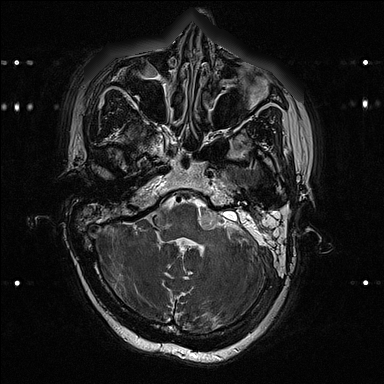
Axial MRI of the head at 1.5 T in a 40-year-old female patient, acquired for Gamma Knife radiosurgery planning. The patient's right is on the left of the image.
Slice 17 of 40, thin-slice T2-weighted TSE (1.5 mm spacing, numbered from below).
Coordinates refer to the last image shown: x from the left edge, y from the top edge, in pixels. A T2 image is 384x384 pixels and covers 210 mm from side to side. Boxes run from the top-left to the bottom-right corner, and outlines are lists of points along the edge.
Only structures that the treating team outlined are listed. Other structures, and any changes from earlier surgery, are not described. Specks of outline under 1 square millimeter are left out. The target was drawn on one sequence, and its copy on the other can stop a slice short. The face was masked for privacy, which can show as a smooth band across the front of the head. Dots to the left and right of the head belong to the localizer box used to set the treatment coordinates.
Left vestibular schwannoma: outline (224,220), (222,224), (217,225), (211,228), (202,226), (200,225), (199,220), (200,213), (202,207), (208,207), (215,213), (223,217). Longest in-plane diameter 14 mm, perpendicular width 11 mm. Its signal is lower than that of CSF on this sequence.
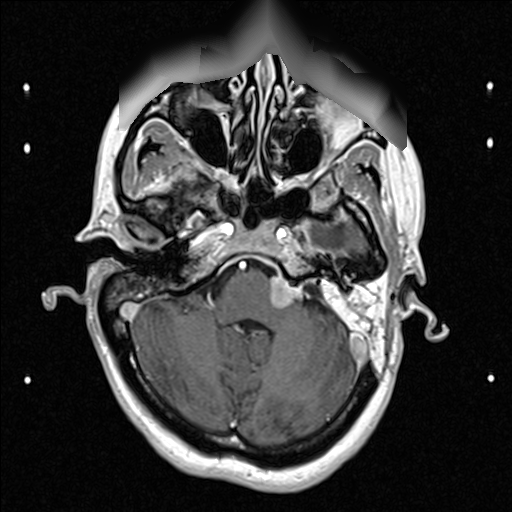
The matching contrast-enhanced T1-weighted 3D gradient-echo slice (29 of 120).
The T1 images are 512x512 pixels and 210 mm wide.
The tumor on this image: outline (274,279), (278,278), (283,278), (287,281), (290,287), (302,292), (302,298), (301,301), (294,302), (285,307), (279,307), (272,304), (271,288). Longest in-plane diameter 14 mm, perpendicular width 12 mm. Enhancement is strong and mostly uniform.
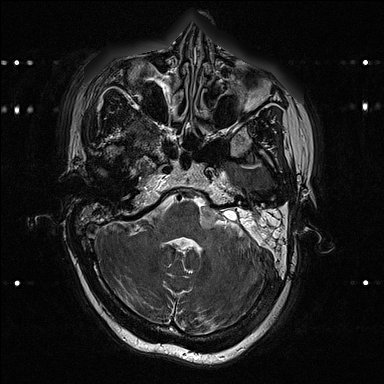
Slice 18 of 40, thin-slice T2-weighted TSE.
The tumor on this image: outline (223,216), (222,221), (217,221), (211,226), (204,226), (201,223), (200,215), (203,205), (206,203), (210,204), (213,210), (219,213). Longest in-plane diameter 14 mm, perpendicular width 11 mm. Its signal is lower than that of CSF on this sequence.
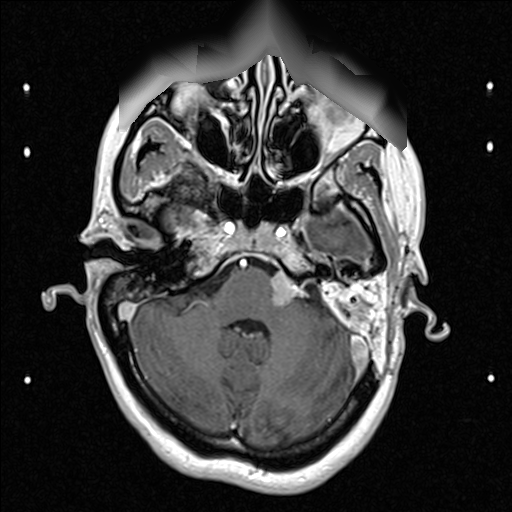
The matching contrast-enhanced T1-weighted 3D gradient-echo slice (30 of 120).
The tumor on this image: outline (274,276), (280,273), (284,273), (285,278), (290,283), (294,284), (301,289), (302,295), (301,297), (293,296), (292,300), (286,304), (282,305), (276,303), (272,297), (273,293), (272,283). Longest in-plane diameter 14 mm, perpendicular width 12 mm.
These levels pass through the middle part of a left vestibular schwannoma that spans 18 mm from bottom to top.